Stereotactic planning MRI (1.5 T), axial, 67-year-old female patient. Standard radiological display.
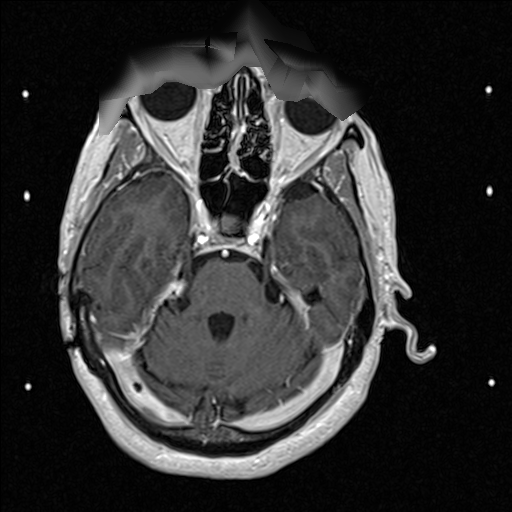
Post-gadolinium T1-weighted image, slice 46/120 from the bottom; slice spacing 1.5 mm.
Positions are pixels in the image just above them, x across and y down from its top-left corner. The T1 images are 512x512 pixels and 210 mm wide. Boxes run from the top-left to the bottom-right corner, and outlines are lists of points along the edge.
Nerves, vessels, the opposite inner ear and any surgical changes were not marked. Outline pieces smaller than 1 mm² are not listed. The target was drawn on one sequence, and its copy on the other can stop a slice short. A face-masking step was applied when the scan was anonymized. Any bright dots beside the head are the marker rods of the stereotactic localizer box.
Right vestibular schwannoma: box [167, 281, 183, 295]. It measures 6.8 x 5.9 mm on this slice (longest diameter and the width at right angles to it). The lesion enhances.
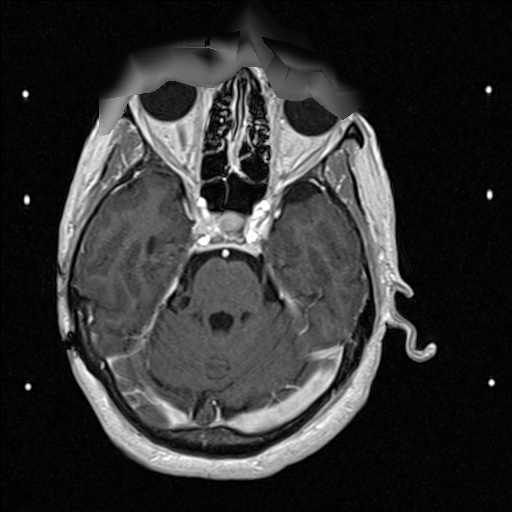
Next slice up, post-gadolinium T1-weighted (47 of 120).
Tumor: box [167, 284, 177, 295]. It measures 5.7 x 2.1 mm on this slice (longest diameter and the width at right angles to it). The tumor's outline ends on this slice.
These levels pass through the upper part of the tumor, which is 20 mm tall in all.